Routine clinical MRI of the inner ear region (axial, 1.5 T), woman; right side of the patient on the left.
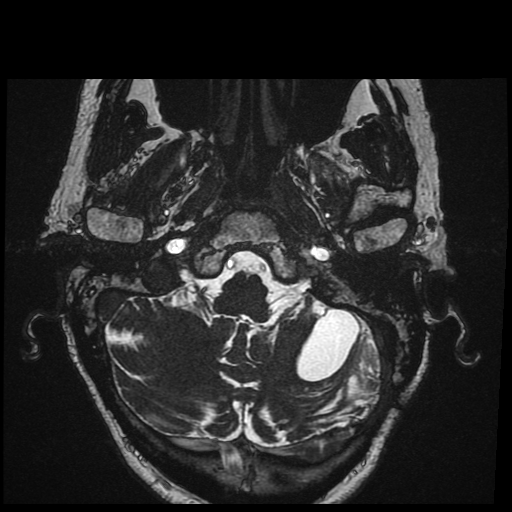
Slice 24 of 72, heavily T2-weighted 3D FIESTA (0.5 mm spacing, numbered from below).
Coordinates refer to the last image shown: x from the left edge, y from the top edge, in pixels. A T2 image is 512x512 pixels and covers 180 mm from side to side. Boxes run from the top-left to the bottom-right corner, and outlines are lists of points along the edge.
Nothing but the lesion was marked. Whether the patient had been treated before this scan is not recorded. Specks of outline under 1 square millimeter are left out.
There is a left-sided acoustic neuroma (vestibular schwannoma), outline (351 313), (341 309), (328 309), (316 322), (297 358), (297 371), (302 379), (322 380), (343 365), (359 332), (359 322). On this slice it is 29 mm along its longest axis and 17 mm across.
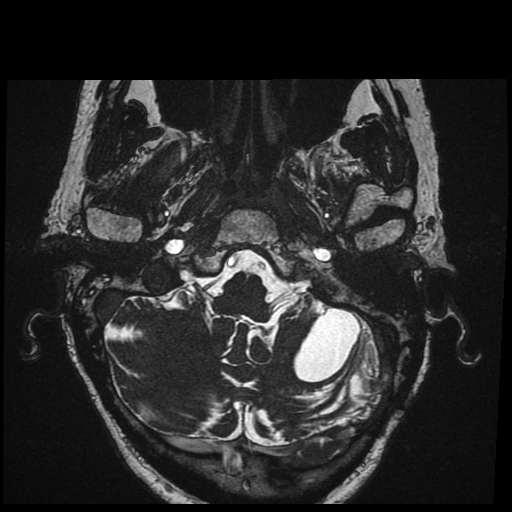
1 mm higher: slice 26/72.
Schwannoma, outline (352 313), (328 308), (324 315), (317 316), (295 356), (294 373), (299 378), (320 382), (338 372), (347 360), (351 346), (360 336), (360 323). On this slice it is 29 mm along its longest axis and 18 mm across.
These levels pass through the lower part of a left acoustic neuroma (vestibular schwannoma) that spans 30 mm from bottom to top.